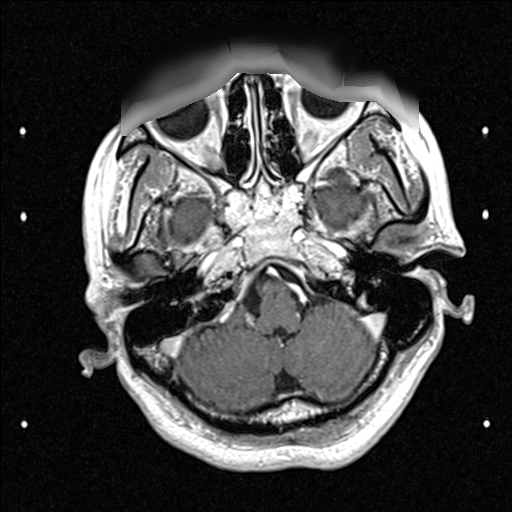
62-year-old female patient. Axial 1.5 T MRI through the skull base and posterior fossa, done to plan Gamma Knife treatment; right side of the patient on the left.
Slice 31 of 120, contrast-enhanced T1-weighted 3D gradient-echo (1.5 mm spacing, numbered from below).
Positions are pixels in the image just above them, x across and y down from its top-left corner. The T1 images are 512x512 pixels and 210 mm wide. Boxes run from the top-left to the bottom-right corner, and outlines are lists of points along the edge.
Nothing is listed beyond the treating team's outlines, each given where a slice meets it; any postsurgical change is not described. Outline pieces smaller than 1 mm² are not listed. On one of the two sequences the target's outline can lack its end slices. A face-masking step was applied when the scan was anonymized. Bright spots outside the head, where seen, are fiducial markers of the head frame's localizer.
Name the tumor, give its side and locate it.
There is a right-sided vestibular schwannoma (acoustic neuroma), box x1=221, y1=312, x2=227, y2=317. It measures 3 x 2 mm on this slice (longest diameter and the width at right angles to it). It is bright after contrast. This slice clips the lower edge of the tumor.
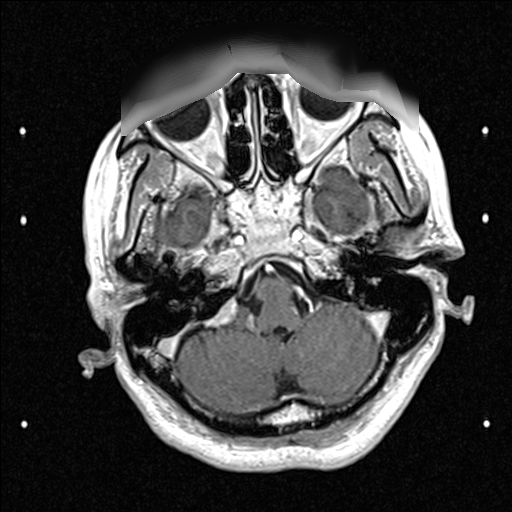
Slice 32 of 120, contrast-enhanced T1-weighted 3D gradient-echo.
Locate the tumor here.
Tumor: outline (x=215, y=322), (x=220, y=307), (x=228, y=301), (x=232, y=302), (x=235, y=307), (x=233, y=315), (x=225, y=321), (x=218, y=323). It measures 10 x 5.9 mm on this slice (longest diameter and the width at right angles to it). It enhances strongly and fairly evenly.
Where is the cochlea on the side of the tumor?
Cochlea on the right, box x1=183, y1=280, x2=195, y2=291.
These levels pass through the lower part of the tumor, which is 21 mm tall in all.
The shortest distance from the tumor to the cochlea, over all slices, is 8.2 mm.